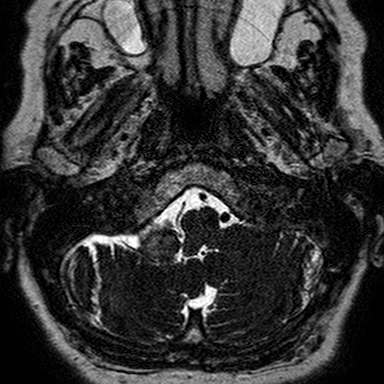
Axial 1.5 T MRI through the temporal bones and posterior fossa of a female patient; standard radiological display.
Heavily T2-weighted image, slice 23/90 from the bottom; slice spacing 0.6 mm.
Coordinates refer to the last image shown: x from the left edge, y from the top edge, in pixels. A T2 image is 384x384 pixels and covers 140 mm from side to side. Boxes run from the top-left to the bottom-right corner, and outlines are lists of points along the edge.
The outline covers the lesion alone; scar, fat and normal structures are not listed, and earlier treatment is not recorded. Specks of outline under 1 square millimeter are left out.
Right vestibular schwannoma: box x1=140, y1=220, x2=180, y2=261. It measures 16 x 15 mm on this slice (longest diameter and the width at right angles to it). Its signal is lower than that of CSF on this sequence.
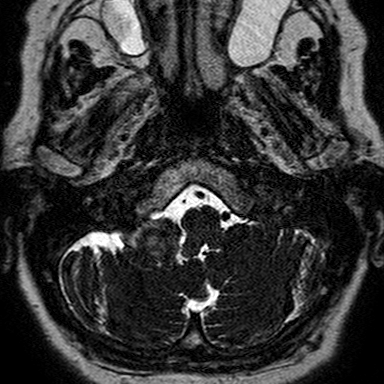
Slice 25 of 90, 1.2 mm higher.
The tumor on this image: box x1=126, y1=218, x2=181, y2=262. It measures 20 x 17 mm on this slice (longest diameter and the width at right angles to it). It is darker than the cerebrospinal fluid.
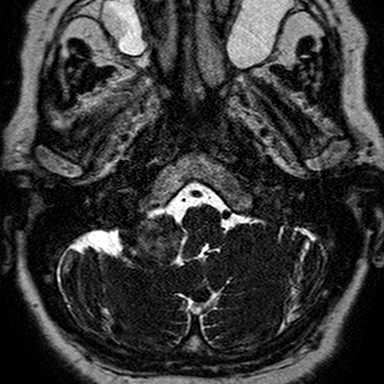
Slice 27 of 90, 1.2 mm higher.
The tumor on this image: box x1=110, y1=214, x2=184, y2=269. It measures 27 x 20 mm on this slice (longest diameter and the width at right angles to it). Its signal is lower than that of CSF on this sequence.
These levels pass through the lower part of a right vestibular schwannoma that spans 32 mm from bottom to top.